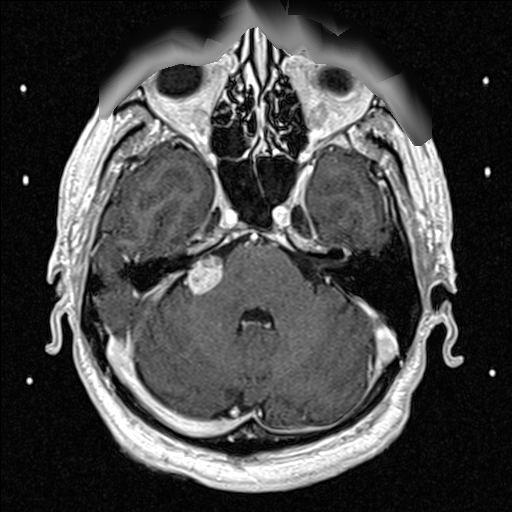
Stereotactic planning MRI (1.5 T), axial, 73-year-old man. Standard radiological display.
Post-gadolinium T1-weighted, slice 39 of 120 (counted upward, 1.5 mm apart).
FINDINGS:
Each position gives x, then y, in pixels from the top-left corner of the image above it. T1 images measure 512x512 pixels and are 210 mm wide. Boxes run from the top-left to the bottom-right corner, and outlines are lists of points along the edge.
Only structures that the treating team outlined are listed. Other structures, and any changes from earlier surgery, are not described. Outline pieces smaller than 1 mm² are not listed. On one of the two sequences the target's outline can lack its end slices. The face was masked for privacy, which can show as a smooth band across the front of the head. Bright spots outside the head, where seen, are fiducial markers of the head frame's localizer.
Vestibular schwannoma on the right, outline (219, 258), (223, 265), (223, 271), (221, 282), (210, 291), (201, 296), (194, 295), (188, 285), (187, 279), (189, 274), (198, 260), (204, 255). It measures 18 x 13 mm on this slice (longest diameter and the width at right angles to it). It enhances and is brighter than brain.
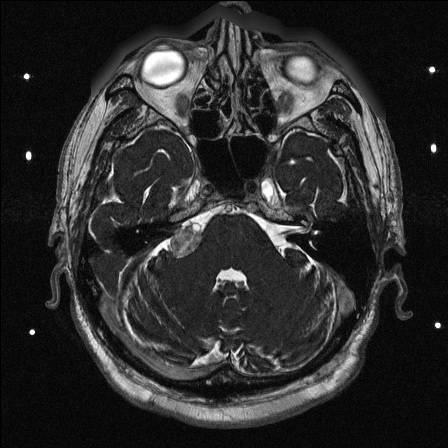
The matching high-resolution T2-weighted (CISS) slice (28 of 80).
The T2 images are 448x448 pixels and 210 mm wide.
Schwannoma, outline (198, 224), (202, 230), (201, 240), (199, 245), (189, 254), (183, 258), (176, 257), (171, 247), (170, 241), (171, 236), (176, 229), (185, 222). It measures 18 x 14 mm on this slice (longest diameter and the width at right angles to it).
IMPRESSION:
This level passes through the middle part of a right vestibular schwannoma that spans 20 mm from bottom to top.